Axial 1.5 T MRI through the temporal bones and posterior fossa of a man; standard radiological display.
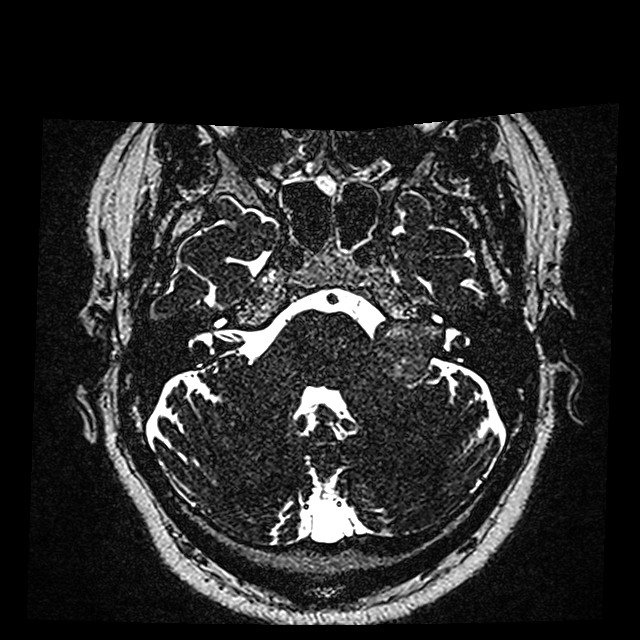
High-resolution T2-weighted (SPACE), slice 38 of 72 (counted upward, 0.6 mm apart).
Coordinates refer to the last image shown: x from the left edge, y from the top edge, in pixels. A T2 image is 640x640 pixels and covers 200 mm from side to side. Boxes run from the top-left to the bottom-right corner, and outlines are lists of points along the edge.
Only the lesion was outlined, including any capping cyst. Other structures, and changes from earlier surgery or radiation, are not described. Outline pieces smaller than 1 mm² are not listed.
Left acoustic neuroma (vestibular schwannoma): outline (386 317), (374 333), (379 365), (396 384), (409 385), (417 382), (430 366), (431 354), (445 340), (444 331), (431 321). On this slice it is 23 mm along its longest axis and 22 mm across. Compared with the bright fluid it appears gray.
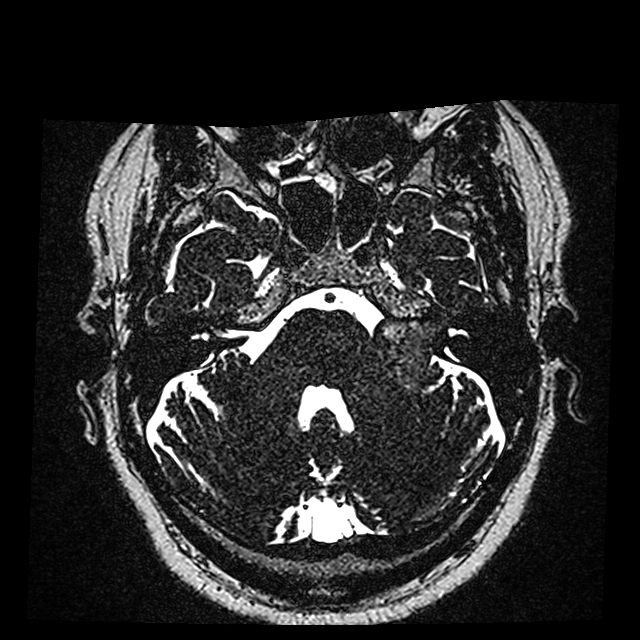
Slice 40 of 72.
The tumor on this image: outline (383 319), (371 334), (373 356), (380 369), (391 380), (405 387), (417 387), (428 369), (431 350), (440 333), (440 324), (433 320), (423 323), (418 319). On this slice it is 24 mm along its longest axis and 23 mm across.
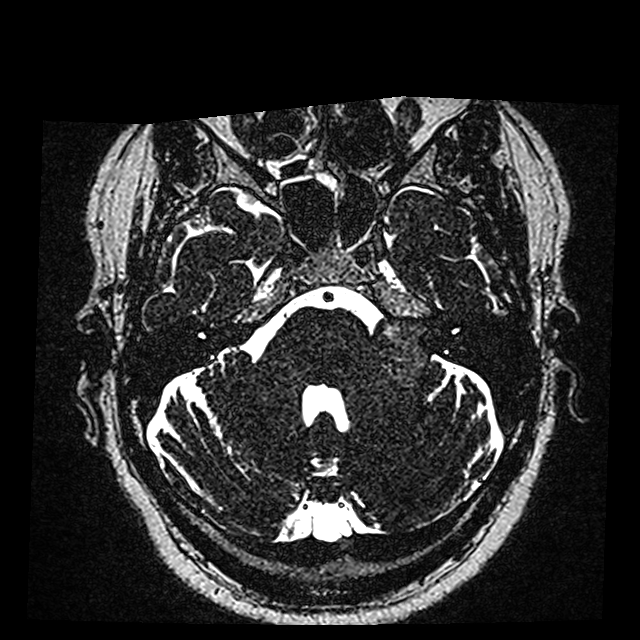
Slice 42 of 72.
The tumor on this image: outline (381 319), (375 326), (373 346), (382 371), (393 385), (417 385), (428 370), (433 342), (431 329), (426 323), (409 318). On this slice it is 24 mm along its longest axis and 20 mm across. It is darker than the cerebrospinal fluid.
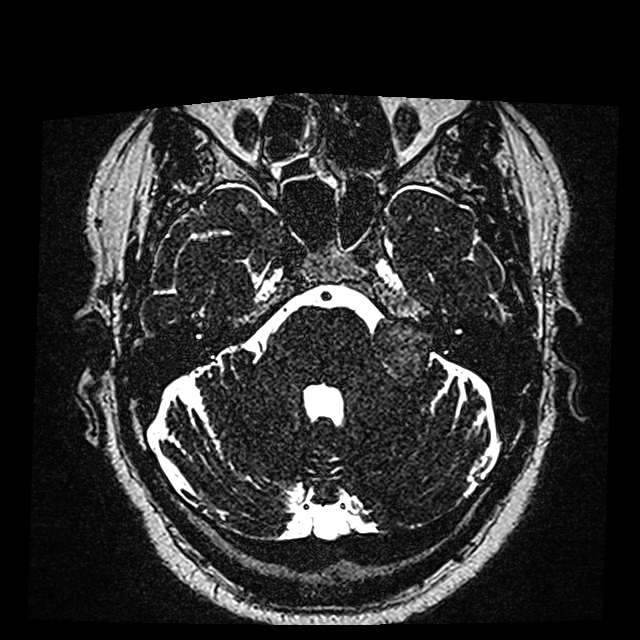
Slice 44 of 72.
The tumor on this image: outline (379 320), (374 329), (374 346), (380 365), (390 379), (399 386), (409 387), (420 382), (432 352), (433 331), (409 323). On this slice it is 23 mm along its longest axis and 20 mm across. It is darker than the cerebrospinal fluid.
These levels pass through the middle part of the tumor, which is 19 mm tall in all.